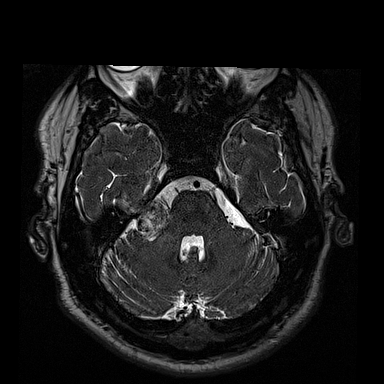
Routine MRI of the internal auditory meatuses and cerebellopontine angles, axial plane, 3 T, male patient. The patient's left is on the viewer's right.
Heavily T2-weighted, slice 36 of 60 (counted upward, 0.5 mm apart).
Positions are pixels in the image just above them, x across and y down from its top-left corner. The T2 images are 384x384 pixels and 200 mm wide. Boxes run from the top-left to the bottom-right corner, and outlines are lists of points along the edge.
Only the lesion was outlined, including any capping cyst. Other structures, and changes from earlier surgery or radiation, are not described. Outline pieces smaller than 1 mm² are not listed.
There is a right-sided vestibular schwannoma (acoustic neuroma), box [137, 200, 170, 241]. On this slice it is 22 mm along its longest axis and 16 mm across. Compared with the bright fluid it appears gray.
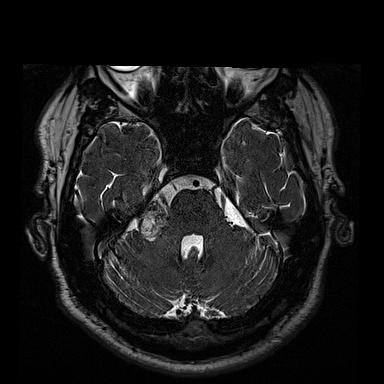
Slice 38 of 60.
Tumor: box [138, 200, 168, 238]. On this slice it is 21 mm along its longest axis and 15 mm across.
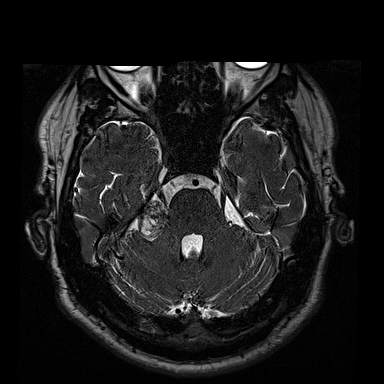
Slice 40 of 60.
Tumor: box [138, 200, 168, 239]. On this slice it is 20 mm along its longest axis and 15 mm across.
These levels pass through the middle part of a right vestibular schwannoma (acoustic neuroma) that spans 22 mm from bottom to top.